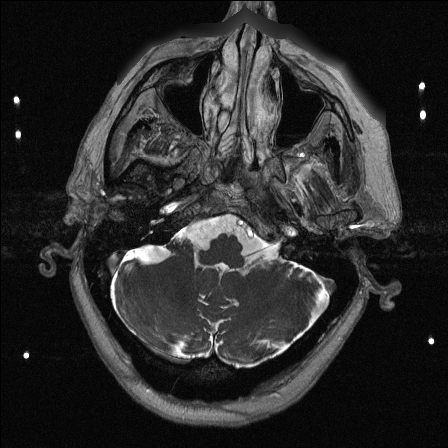
75-year-old female patient. Axial 1.5 T MRI through the skull base and posterior fossa, done to plan Gamma Knife treatment; right side of the patient on the left.
Slice 13 of 80, CISS (1.5 mm spacing, numbered from below).
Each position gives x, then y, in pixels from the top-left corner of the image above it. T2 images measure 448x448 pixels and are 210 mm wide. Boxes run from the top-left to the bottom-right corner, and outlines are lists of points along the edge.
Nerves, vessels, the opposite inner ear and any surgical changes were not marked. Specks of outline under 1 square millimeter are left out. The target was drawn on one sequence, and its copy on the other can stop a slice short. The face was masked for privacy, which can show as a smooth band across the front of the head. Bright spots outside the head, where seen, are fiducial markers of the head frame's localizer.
Cochlea on the right, box (x1=156 y1=218 x2=163 y2=224).
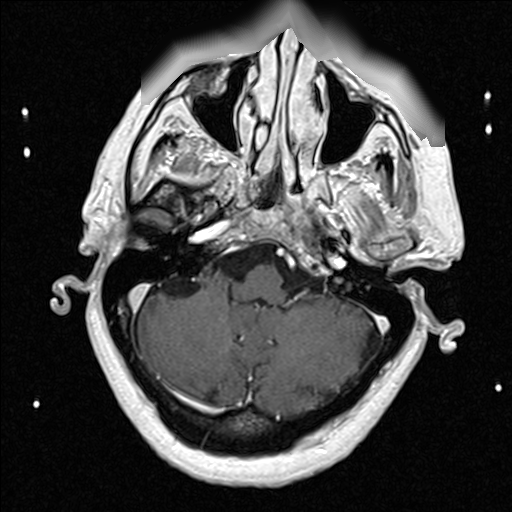
Nearly the same level, contrast-enhanced T1-weighted 3D gradient-echo, slice 29/120.
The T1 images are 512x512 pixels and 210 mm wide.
Cochlea on the right, box (x1=184 y1=247 x2=193 y2=253).
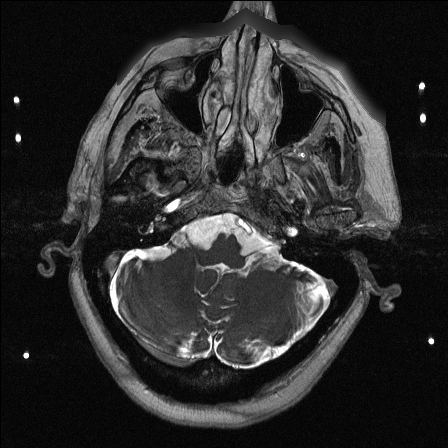
CISS, one slice higher (14/80).
Cochlea on the right, box (x1=155 y1=217 x2=166 y2=221).
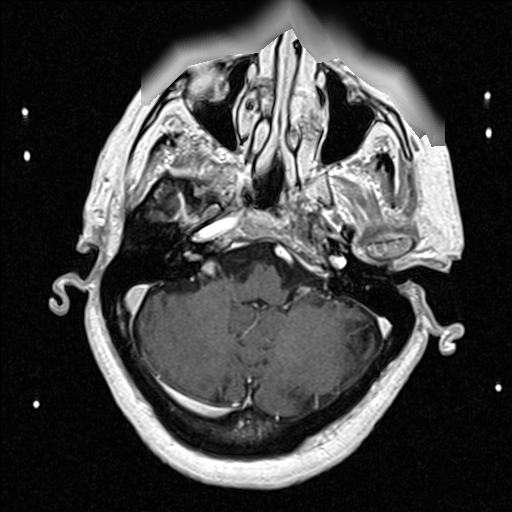
Nearly the same level, contrast-enhanced T1-weighted 3D gradient-echo, slice 30/120.
Right vestibular schwannoma (acoustic neuroma): 2 parts, box (x1=202 y1=262 x2=215 y2=274); box (x1=190 y1=255 x2=200 y2=260). The lesion enhances. The tumor's outline begins on this slice and continues upward.
Cochlea on the right, box (x1=183 y1=245 x2=195 y2=250).
These levels pass through the lower part of the tumor, which is 9 mm tall in all.
Over all slices, the tumor's outline comes within 1 mm of the cochlea's.